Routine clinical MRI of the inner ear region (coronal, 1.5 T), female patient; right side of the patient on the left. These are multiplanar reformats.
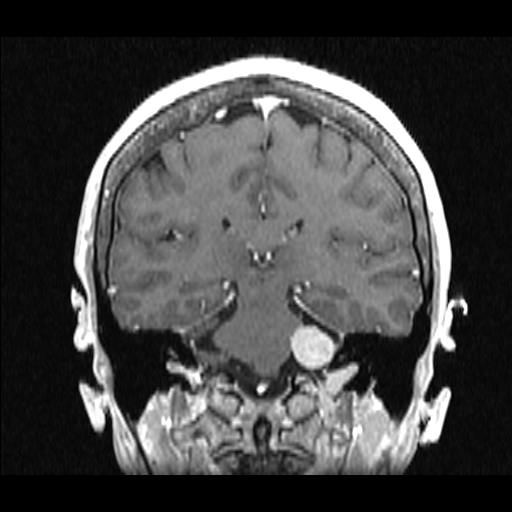
Contrast-enhanced T1-weighted, slice 32 of 50 (counted from the front, 1 mm apart).
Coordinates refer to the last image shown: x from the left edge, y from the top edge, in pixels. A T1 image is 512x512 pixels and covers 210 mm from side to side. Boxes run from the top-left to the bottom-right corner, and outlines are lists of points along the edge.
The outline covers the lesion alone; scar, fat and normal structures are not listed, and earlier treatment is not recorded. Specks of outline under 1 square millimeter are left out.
On the patient's left side there is a vestibular schwannoma: box {"left": 288, "top": 325, "right": 333, "bottom": 369}. Longest in-plane diameter 20 mm, perpendicular width 17 mm. It enhances strongly and fairly evenly.
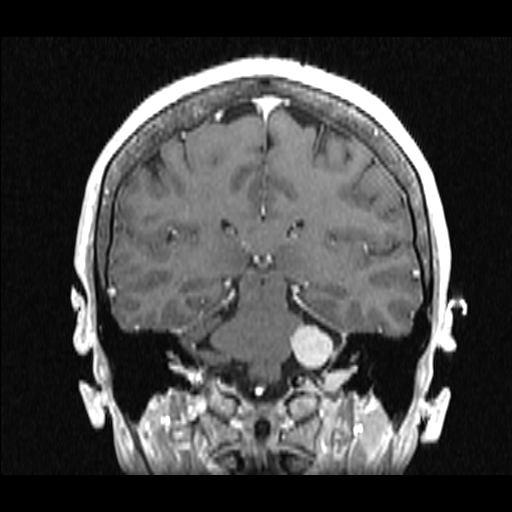
Slice 33 of 50, 1 mm further back.
Schwannoma, box {"left": 289, "top": 325, "right": 333, "bottom": 369}. Longest in-plane diameter 19 mm, perpendicular width 17 mm. The lesion enhances fairly homogeneously.
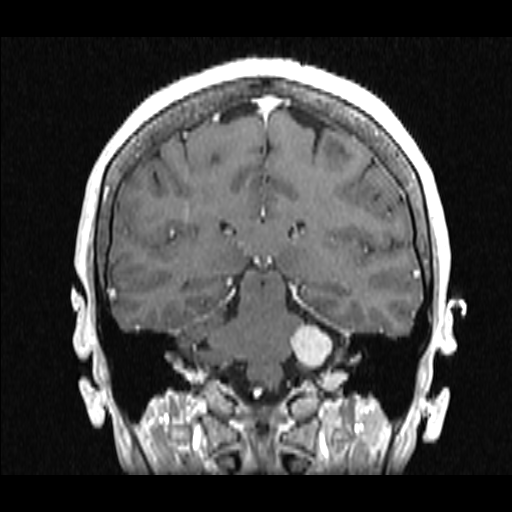
Slice 34 of 50, 1 mm further back.
Schwannoma, box {"left": 289, "top": 325, "right": 332, "bottom": 367}. Longest in-plane diameter 19 mm, perpendicular width 17 mm.
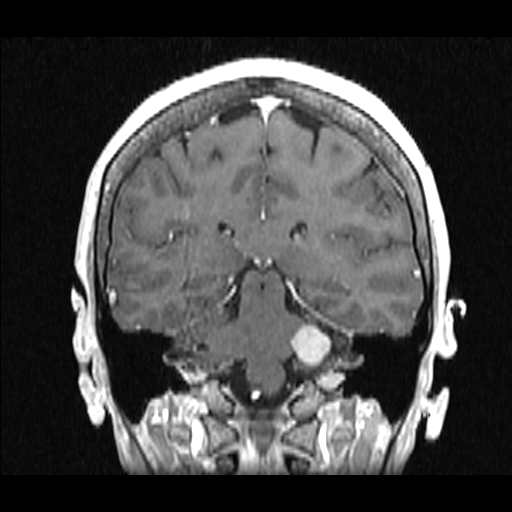
Slice 35 of 50, 1 mm further back.
Schwannoma, box {"left": 290, "top": 325, "right": 331, "bottom": 366}. Longest in-plane diameter 18 mm, perpendicular width 16 mm.
These levels pass through the middle part of a left vestibular schwannoma that spans 18 mm from front to back.